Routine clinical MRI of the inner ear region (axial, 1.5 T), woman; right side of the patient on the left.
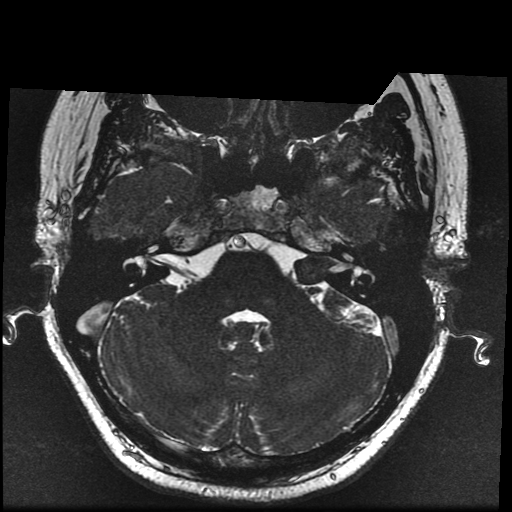
FIESTA, slice 24 of 56 (counted upward, 0.5 mm apart).
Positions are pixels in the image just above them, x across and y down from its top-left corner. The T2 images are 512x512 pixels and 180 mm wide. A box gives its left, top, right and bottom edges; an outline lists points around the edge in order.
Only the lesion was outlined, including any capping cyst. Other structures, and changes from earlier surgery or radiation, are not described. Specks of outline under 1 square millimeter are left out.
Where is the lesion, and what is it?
On the patient's left side there is a vestibular schwannoma: box {"left": 295, "top": 257, "right": 335, "bottom": 285}. Longest in-plane diameter 15 mm, perpendicular width 11 mm. Compared with the bright fluid it appears gray.
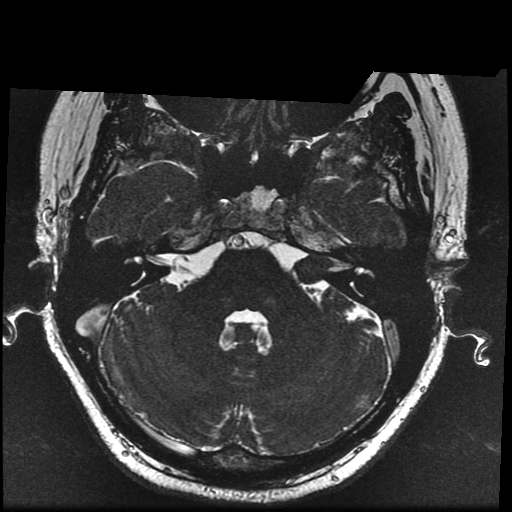
Slice 26 of 56.
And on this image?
Schwannoma, box {"left": 294, "top": 256, "right": 335, "bottom": 284}. Longest in-plane diameter 15 mm, perpendicular width 10 mm. Compared with the bright fluid it appears gray.
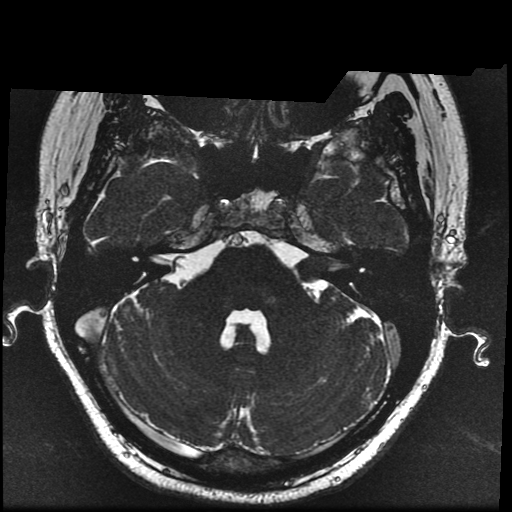
Slice 28 of 56.
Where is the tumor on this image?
Schwannoma, box {"left": 296, "top": 256, "right": 332, "bottom": 283}. Longest in-plane diameter 13 mm, perpendicular width 9.3 mm.
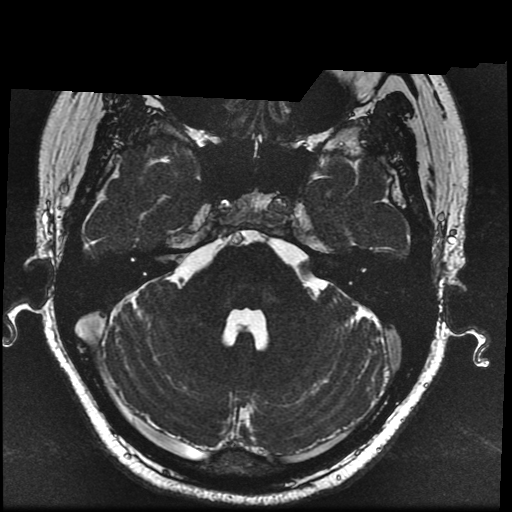
Slice 30 of 56.
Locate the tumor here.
Schwannoma, box {"left": 298, "top": 259, "right": 329, "bottom": 277}. Longest in-plane diameter 11 mm, perpendicular width 6.1 mm. Compared with the bright fluid it appears gray. This slice clips the upper edge of the tumor.
These levels pass through the upper part of a left vestibular schwannoma that spans 7.5 mm from bottom to top.